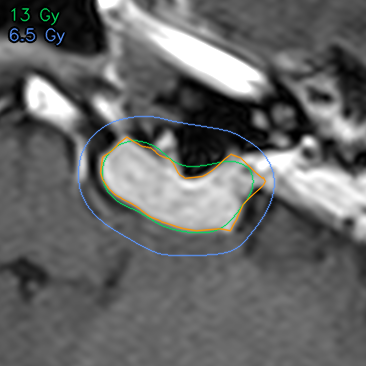
Close-up axial MR images (50 mm field) with the lines of a single-session Gamma Knife plan; 31-year-old woman, patient's left on the viewer's right.
Lower level, contrast-enhanced T1-weighted.
Findings:
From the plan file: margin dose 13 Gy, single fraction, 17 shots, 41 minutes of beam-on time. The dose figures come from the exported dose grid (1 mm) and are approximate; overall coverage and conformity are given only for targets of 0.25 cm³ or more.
Orange: the target, a left vestibular schwannoma. Green: the 13 Gy prescription isodose line. Blue: the 6.5 Gy line, half the prescription. On this slice about 94% of the target is inside the prescription isodose.
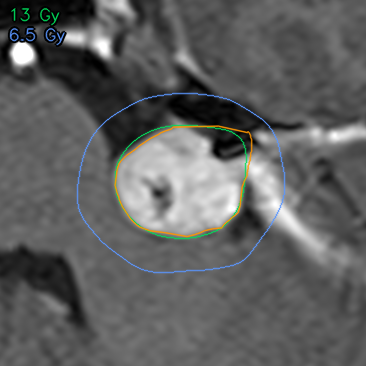
Contrast-enhanced T1-weighted, largest cross-section of the target.
On this slice about 97% of the target is inside the prescription isodose.
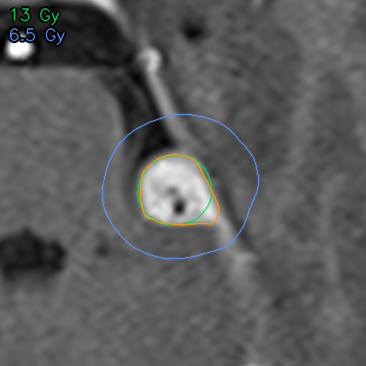
Upper level, contrast-enhanced T1-weighted.
On this slice about 91% of the target is inside the prescription isodose.
Summary:
Target 3.3 cm³; prescription isodose volume 3.4 cm³; coverage ~95%; selectivity ~0.91; Paddick conformity index ~0.86; gradient index ~2.8; maximum dose ~26 Gy (prescription at the 50% isodose).